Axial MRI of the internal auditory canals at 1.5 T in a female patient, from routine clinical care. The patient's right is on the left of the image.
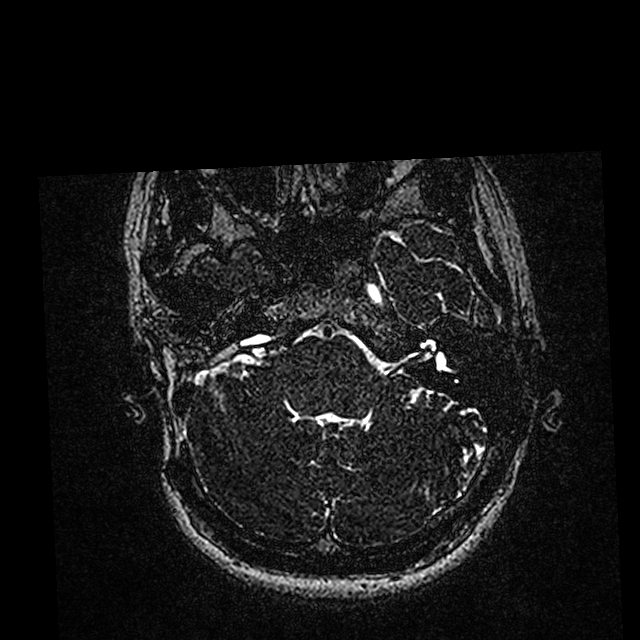
Heavily T2-weighted, slice 36 of 72 (counted upward, 0.6 mm apart).
Findings:
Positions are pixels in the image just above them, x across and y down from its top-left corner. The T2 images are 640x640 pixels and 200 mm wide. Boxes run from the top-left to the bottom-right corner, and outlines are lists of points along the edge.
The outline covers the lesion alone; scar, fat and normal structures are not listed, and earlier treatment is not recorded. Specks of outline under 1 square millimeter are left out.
There is a right-sided vestibular schwannoma, box {"left": 271, "top": 343, "right": 280, "bottom": 350}. On this slice it is 3.5 mm along its longest axis and 2.5 mm across. This is the lowest slice with a tumor outline.
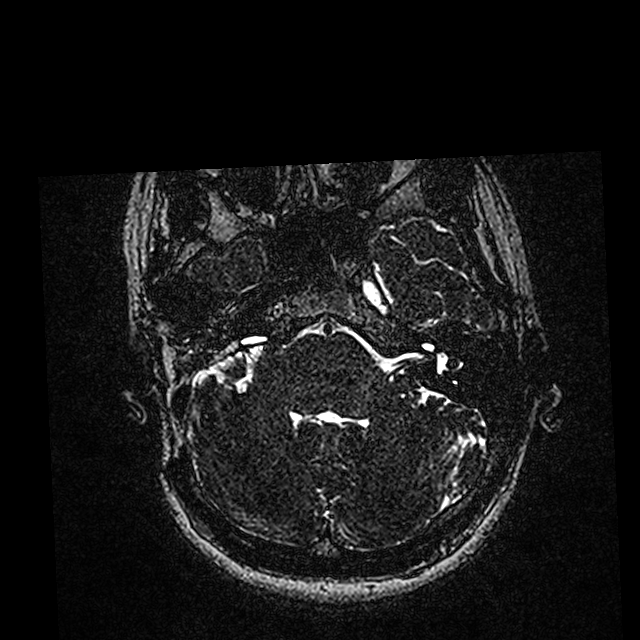
Slice 38 of 72.
Schwannoma, box {"left": 265, "top": 343, "right": 279, "bottom": 351}. On this slice it is 4.7 mm along its longest axis and 3.8 mm across.
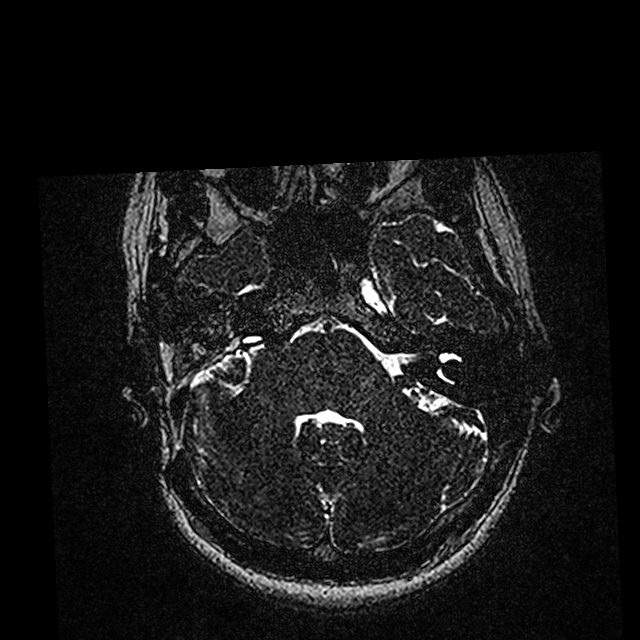
Slice 40 of 72.
Schwannoma, box {"left": 266, "top": 342, "right": 284, "bottom": 351}. On this slice it is 5.9 mm along its longest axis and 4 mm across.
Impression:
These levels pass through the lower part of the tumor, which is 7.2 mm tall in all.